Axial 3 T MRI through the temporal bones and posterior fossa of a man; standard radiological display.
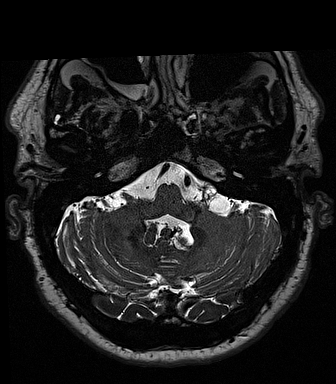
High-resolution T2-weighted (SPACE) image, slice 20/60 from the bottom; slice spacing 0.5 mm.
FINDINGS:
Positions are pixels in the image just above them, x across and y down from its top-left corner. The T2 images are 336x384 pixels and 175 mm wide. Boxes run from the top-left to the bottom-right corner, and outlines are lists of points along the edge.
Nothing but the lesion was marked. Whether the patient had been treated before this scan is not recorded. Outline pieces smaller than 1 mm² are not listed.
On the patient's left side there is a vestibular schwannoma: outline [193, 182], [193, 185], [197, 187], [197, 190], [199, 192], [202, 192], [201, 201], [207, 203], [212, 212], [225, 213], [229, 211], [231, 207], [229, 200], [217, 193], [215, 187], [212, 186], [212, 184], [205, 183], [203, 180], [195, 180]. It measures 24 x 11 mm on this slice (longest diameter and the width at right angles to it).
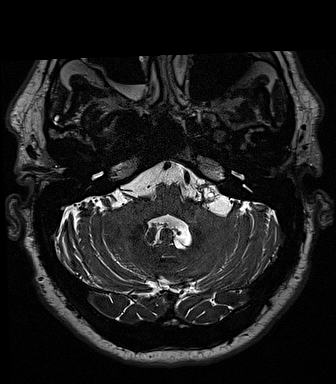
Slice 22 of 60.
The tumor on this image: box left=196, top=180, right=233, bottom=215. It measures 24 x 12 mm on this slice (longest diameter and the width at right angles to it).
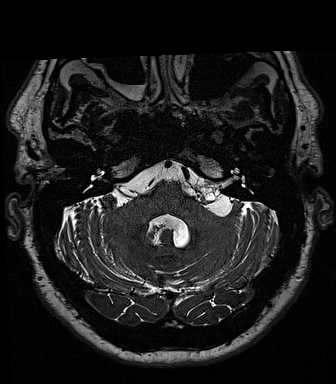
Slice 24 of 60.
The tumor on this image: outline [192, 174], [190, 184], [193, 186], [193, 190], [197, 191], [198, 201], [202, 206], [217, 217], [228, 216], [232, 211], [232, 201], [228, 196], [222, 194], [222, 189], [233, 180], [238, 180], [239, 177], [234, 175], [228, 180], [214, 182]. It measures 29 x 24 mm on this slice (longest diameter and the width at right angles to it).
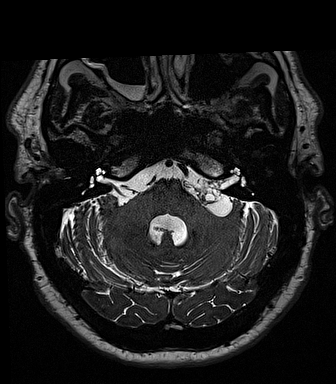
Slice 26 of 60.
The tumor on this image: outline [191, 172], [188, 176], [188, 184], [194, 186], [203, 207], [220, 218], [229, 215], [233, 201], [228, 195], [222, 194], [221, 190], [237, 182], [239, 177], [233, 175], [225, 180], [206, 180], [195, 172]. It measures 30 x 24 mm on this slice (longest diameter and the width at right angles to it).
IMPRESSION:
These levels pass through the lower part of a left vestibular schwannoma that spans 20 mm from bottom to top.